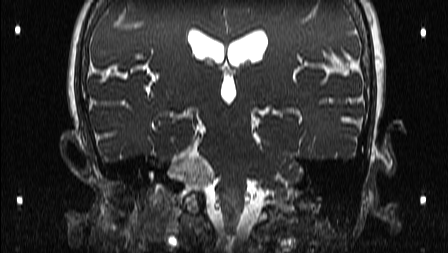
Stereotactic planning MRI (1.5 T), 61-year-old woman, reformatted in the coronal plane from axial slices. Superior is up; the patient's left is on the viewer's right.
High-resolution T2-weighted (CISS), coronal plane 1 of 3, front to back.
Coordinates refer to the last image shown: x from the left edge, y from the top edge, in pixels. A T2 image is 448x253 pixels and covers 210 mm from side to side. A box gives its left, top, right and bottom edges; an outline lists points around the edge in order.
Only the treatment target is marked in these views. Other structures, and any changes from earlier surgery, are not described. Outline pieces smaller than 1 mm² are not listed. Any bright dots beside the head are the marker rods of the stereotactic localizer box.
There is a right-sided vestibular schwannoma, box left=168, top=156, right=214, bottom=189. Transverse 22 mm, craniocaudal 15 mm in this plane. Compared with the bright fluid it appears gray.
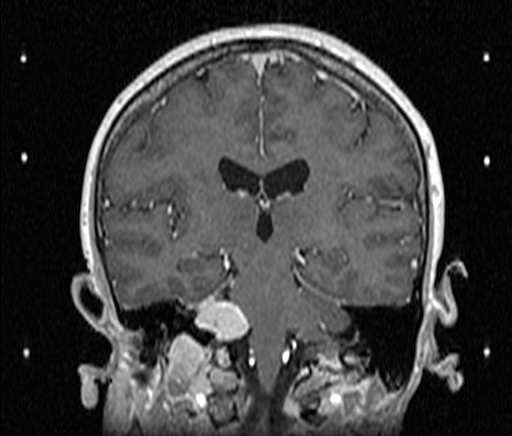
Contrast-enhanced T1-weighted, same coronal plane.
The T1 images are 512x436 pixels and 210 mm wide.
The tumor on this image: box left=195, top=302, right=249, bottom=340. Transverse 22 mm, craniocaudal 16 mm in this plane. Enhancement is strong and mostly uniform.
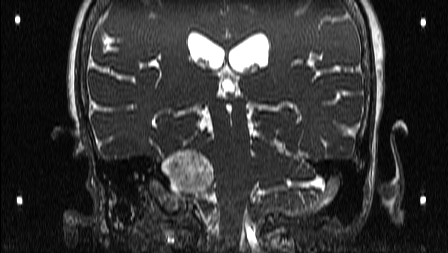
High-resolution T2-weighted (CISS), coronal plane 2 of 3, front to back.
The tumor on this image: box left=169, top=150, right=213, bottom=191. Transverse 21 mm, craniocaudal 19 mm in this plane.
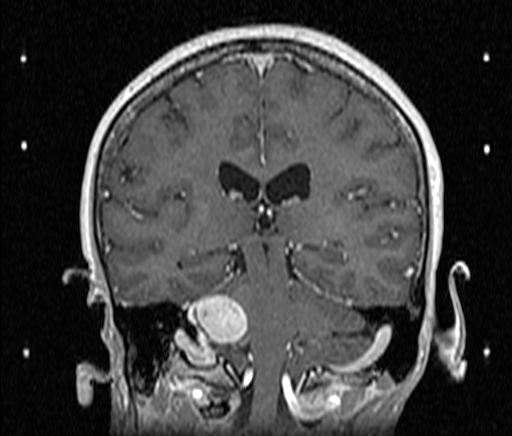
Contrast-enhanced T1-weighted, same coronal plane.
The tumor on this image: box left=197, top=295, right=247, bottom=342. Transverse 21 mm, craniocaudal 19 mm in this plane. It enhances strongly and fairly evenly.
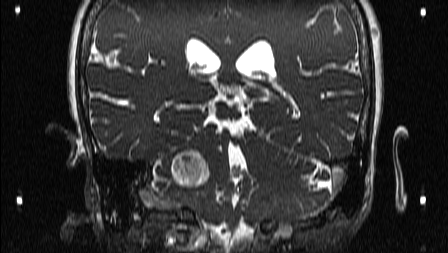
High-resolution T2-weighted (CISS), coronal plane 3 of 3, front to back.
The tumor on this image: box left=173, top=150, right=209, bottom=186. Transverse 17 mm, craniocaudal 17 mm in this plane.
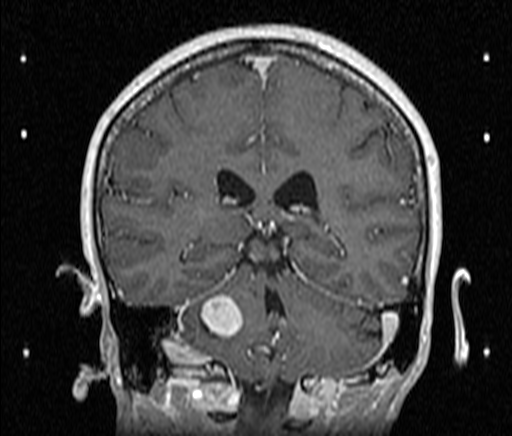
Contrast-enhanced T1-weighted, same coronal plane.
The tumor on this image: box left=202, top=296, right=242, bottom=336. Transverse 16 mm, craniocaudal 16 mm in this plane. The lesion enhances fairly homogeneously.
Overall extent on T1: 24 mm transverse, 20 mm anteroposterior, 20 mm craniocaudal. Volume 4.0 cm³.